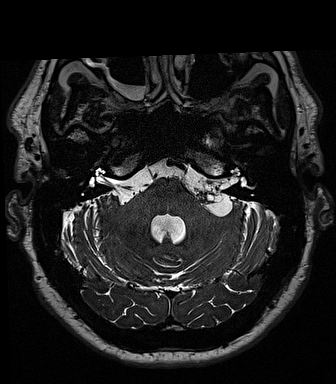
Axial 3 T MRI through the temporal bones and posterior fossa of a man; standard radiological display.
Slice 28 of 60, high-resolution T2-weighted (SPACE) (0.5 mm spacing, numbered from below).
FINDINGS:
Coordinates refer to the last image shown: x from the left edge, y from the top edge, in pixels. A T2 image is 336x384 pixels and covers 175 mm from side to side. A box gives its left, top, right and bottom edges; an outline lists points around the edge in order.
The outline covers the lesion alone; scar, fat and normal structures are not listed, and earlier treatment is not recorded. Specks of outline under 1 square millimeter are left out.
Vestibular schwannoma (acoustic neuroma) on the left, box [185, 170, 238, 216]. On this slice it is 31 mm along its longest axis and 24 mm across.
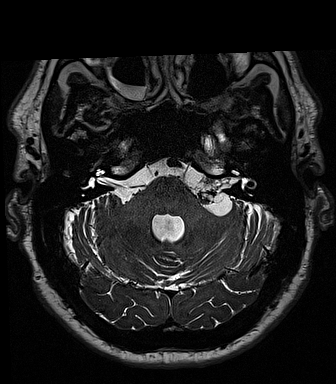
Slice 30 of 60.
Schwannoma, box [185, 170, 239, 216]. On this slice it is 30 mm along its longest axis and 24 mm across.
IMPRESSION:
These levels pass through the middle part of the tumor, which is 20 mm tall in all.